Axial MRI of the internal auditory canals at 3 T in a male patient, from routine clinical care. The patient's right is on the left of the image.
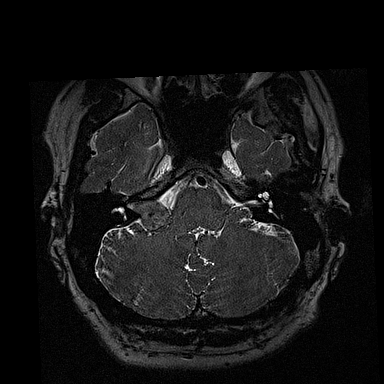
Heavily T2-weighted image, slice 30/60 from the bottom; slice spacing 0.5 mm.
Findings:
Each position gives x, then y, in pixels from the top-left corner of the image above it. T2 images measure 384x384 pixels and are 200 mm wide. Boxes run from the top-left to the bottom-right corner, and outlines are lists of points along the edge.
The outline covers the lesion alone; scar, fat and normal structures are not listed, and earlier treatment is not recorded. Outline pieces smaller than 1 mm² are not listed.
On the patient's right side there is a vestibular schwannoma: box x1=133, y1=201, x2=171, y2=230. It measures 21 x 15 mm on this slice (longest diameter and the width at right angles to it). Compared with the bright fluid it appears gray.
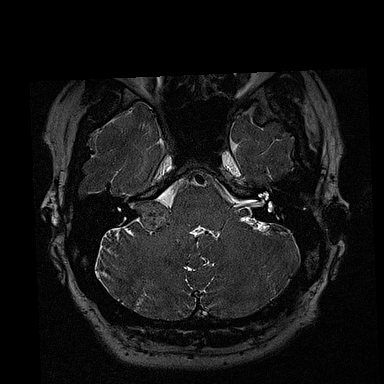
1 mm higher: slice 32/60.
Schwannoma, box x1=134, y1=200, x2=170, y2=231. It measures 19 x 16 mm on this slice (longest diameter and the width at right angles to it).
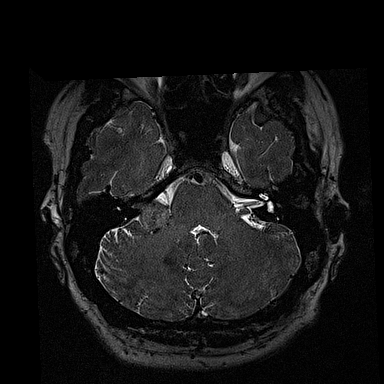
1 mm higher: slice 34/60.
Schwannoma, box x1=134, y1=202, x2=168, y2=230. It measures 20 x 16 mm on this slice (longest diameter and the width at right angles to it). Its signal is lower than that of CSF on this sequence.
Impression:
These levels pass through the middle part of a right vestibular schwannoma that spans 16 mm from bottom to top.